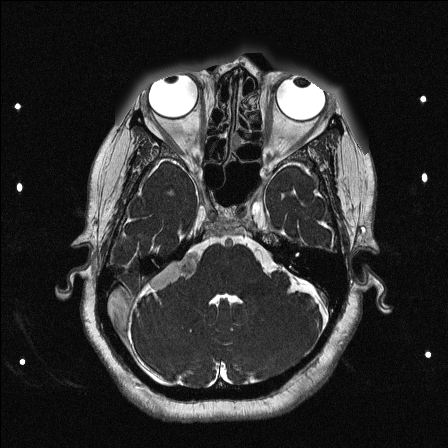
Stereotactic planning MRI (1.5 T), axial, 74-year-old woman. Standard radiological display.
Slice 53 of 80, thin-slice T2-weighted CISS (1 mm spacing, numbered from below).
FINDINGS:
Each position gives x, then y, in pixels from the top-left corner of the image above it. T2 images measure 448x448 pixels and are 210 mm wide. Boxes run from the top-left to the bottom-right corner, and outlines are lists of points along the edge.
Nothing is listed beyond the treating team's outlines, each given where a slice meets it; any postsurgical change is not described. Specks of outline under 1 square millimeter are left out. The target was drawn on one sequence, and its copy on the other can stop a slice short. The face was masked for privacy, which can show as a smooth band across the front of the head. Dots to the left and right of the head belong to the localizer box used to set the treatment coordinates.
Right vestibular schwannoma: box {"x1": 177, "y1": 252, "x2": 200, "y2": 276}. Longest in-plane diameter 12 mm, perpendicular width 9.1 mm. Compared with the bright fluid it appears gray.
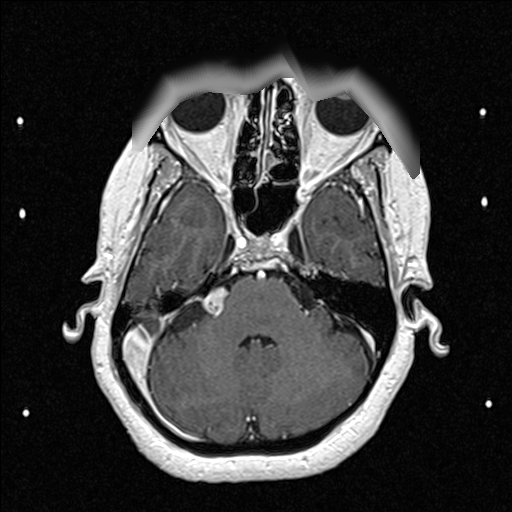
Post-gadolinium T1-weighted image at about the same level (slice 51 of 160).
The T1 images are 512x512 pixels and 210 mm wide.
Schwannoma, box {"x1": 202, "y1": 287, "x2": 228, "y2": 314}. Longest in-plane diameter 12 mm, perpendicular width 9 mm. The lesion enhances.
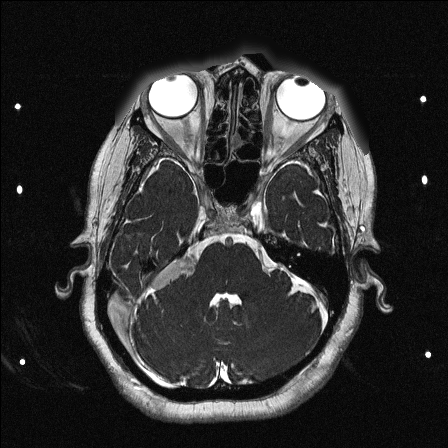
Next slice up, thin-slice T2-weighted CISS (54 of 80).
Schwannoma, box {"x1": 179, "y1": 257, "x2": 195, "y2": 275}. Longest in-plane diameter 8.9 mm, perpendicular width 7.1 mm. Compared with the bright fluid it appears gray.
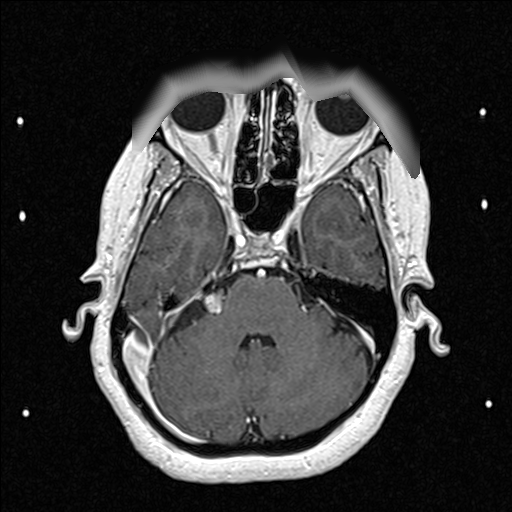
Post-gadolinium T1-weighted image at about the same level (slice 52 of 160).
Schwannoma, box {"x1": 205, "y1": 294, "x2": 222, "y2": 314}. Longest in-plane diameter 8.9 mm, perpendicular width 6.7 mm. It enhances strongly and fairly evenly.
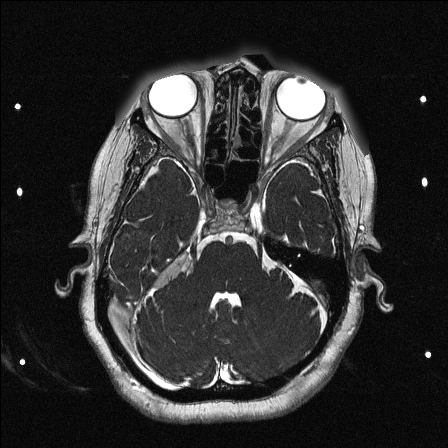
Next slice up, thin-slice T2-weighted CISS (55 of 80).
Schwannoma, box {"x1": 183, "y1": 263, "x2": 190, "y2": 272}. Longest in-plane diameter 4.5 mm, perpendicular width 3.1 mm.
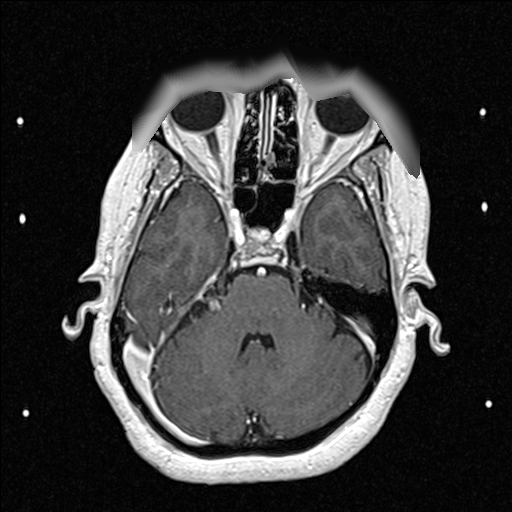
Post-gadolinium T1-weighted image at about the same level (slice 53 of 160).
Schwannoma, box {"x1": 210, "y1": 301, "x2": 217, "y2": 310}. Longest in-plane diameter 4 mm, perpendicular width 2.8 mm. It is bright after contrast. This slice clips the upper edge of the tumor.
Summary:
These levels pass through the upper part of a right vestibular schwannoma that spans 11 mm from bottom to top.